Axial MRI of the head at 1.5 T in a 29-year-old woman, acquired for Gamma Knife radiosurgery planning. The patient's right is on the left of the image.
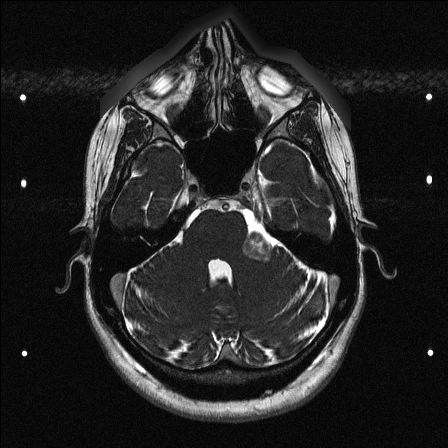
Heavily T2-weighted 3D CISS, slice 36 of 80 (counted upward, 1.5 mm apart).
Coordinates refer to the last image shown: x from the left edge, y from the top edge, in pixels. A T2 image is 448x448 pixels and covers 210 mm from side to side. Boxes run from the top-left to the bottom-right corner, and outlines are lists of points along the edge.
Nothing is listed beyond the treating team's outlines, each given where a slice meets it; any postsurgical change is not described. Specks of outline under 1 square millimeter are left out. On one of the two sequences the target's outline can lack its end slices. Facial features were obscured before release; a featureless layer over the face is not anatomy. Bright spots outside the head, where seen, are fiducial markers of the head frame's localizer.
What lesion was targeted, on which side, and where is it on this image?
Vestibular schwannoma (acoustic neuroma) on the left, box x1=242, y1=232, x2=270, y2=261. It measures 14 x 13 mm on this slice (longest diameter and the width at right angles to it). It is darker than the cerebrospinal fluid.
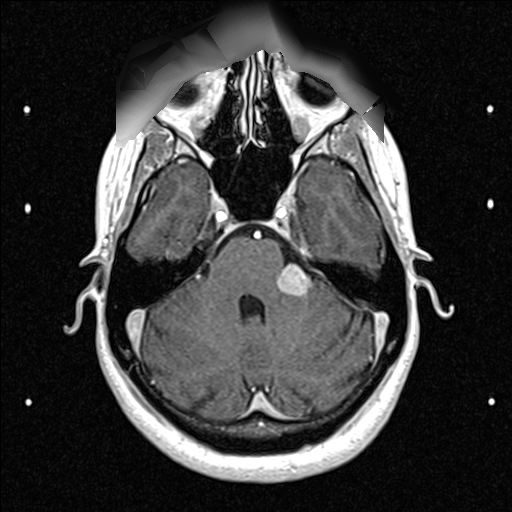
Nearly the same level, T1-weighted with contrast, slice 37/120.
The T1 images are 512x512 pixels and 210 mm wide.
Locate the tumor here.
The tumor on this image: box x1=276, y1=264, x2=309, y2=297. It measures 14 x 13 mm on this slice (longest diameter and the width at right angles to it). The lesion enhances fairly homogeneously.
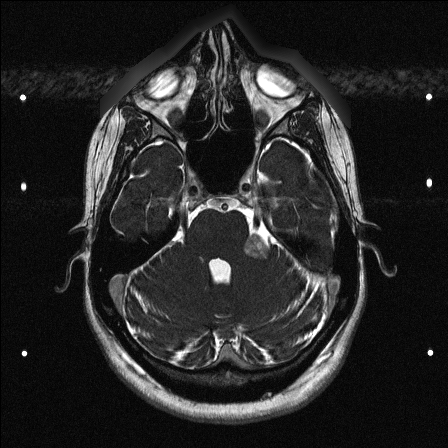
Slice 37 of 80, heavily T2-weighted 3D CISS.
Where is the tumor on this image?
The tumor on this image: box x1=244, y1=234, x2=267, y2=259. It measures 12 x 11 mm on this slice (longest diameter and the width at right angles to it). Compared with the bright fluid it appears gray.
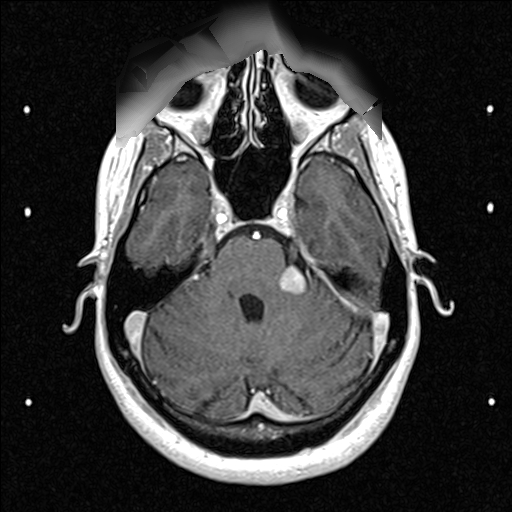
Nearly the same level, T1-weighted with contrast, slice 38/120.
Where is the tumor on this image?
The tumor on this image: box x1=279, y1=266, x2=306, y2=294. It measures 12 x 11 mm on this slice (longest diameter and the width at right angles to it). The lesion enhances fairly homogeneously.
These levels pass through the upper part of the tumor, which is 20 mm tall in all.